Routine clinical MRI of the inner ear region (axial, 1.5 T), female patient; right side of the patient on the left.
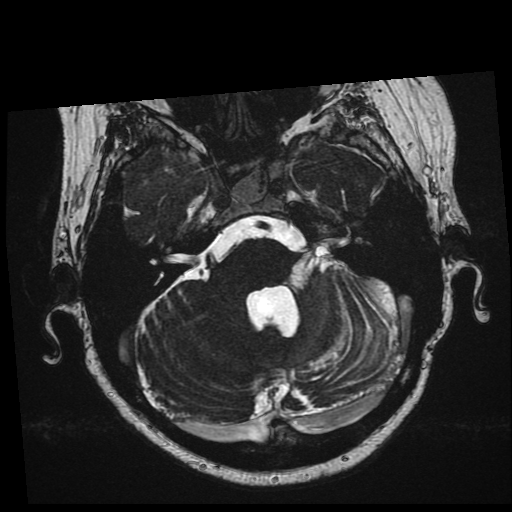
FIESTA, slice 43 of 72 (counted upward, 0.5 mm apart).
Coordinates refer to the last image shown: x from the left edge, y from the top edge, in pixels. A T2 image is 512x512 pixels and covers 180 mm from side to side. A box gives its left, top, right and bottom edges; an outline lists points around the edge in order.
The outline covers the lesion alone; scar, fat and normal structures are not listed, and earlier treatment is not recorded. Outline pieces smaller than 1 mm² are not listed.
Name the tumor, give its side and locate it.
There is a left-sided vestibular schwannoma, outline (x=340, y=239), (x=320, y=240), (x=316, y=243), (x=311, y=243), (x=310, y=249), (x=294, y=264), (x=293, y=271), (x=288, y=277), (x=288, y=282), (x=297, y=289), (x=305, y=289), (x=308, y=286), (x=312, y=271), (x=317, y=268), (x=319, y=257), (x=324, y=253), (x=330, y=253), (x=332, y=250), (x=340, y=248). On this slice it is 24 mm along its longest axis and 11 mm across.
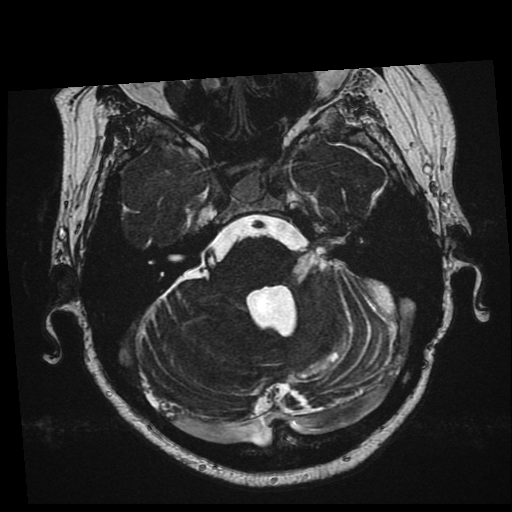
Slice 45 of 72, 1 mm higher.
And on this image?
Tumor: outline (x=333, y=240), (x=325, y=237), (x=316, y=239), (x=308, y=245), (x=308, y=251), (x=297, y=257), (x=295, y=265), (x=292, y=268), (x=292, y=274), (x=295, y=277), (x=296, y=284), (x=302, y=284), (x=305, y=282), (x=306, y=278), (x=310, y=275), (x=313, y=266), (x=325, y=252), (x=330, y=252), (x=337, y=248), (x=337, y=245). On this slice it is 20 mm along its longest axis and 8.7 mm across.
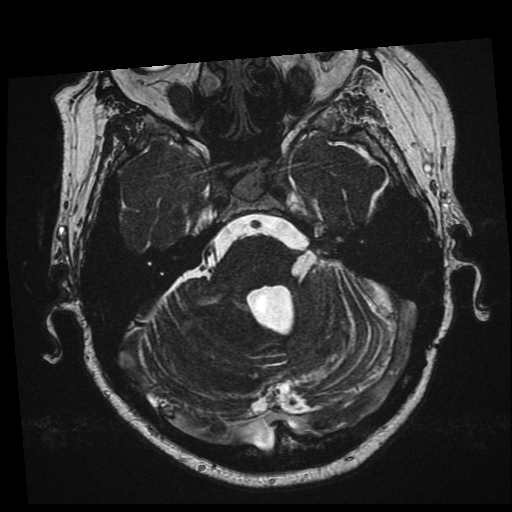
Slice 47 of 72, 1 mm higher.
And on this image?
Tumor: outline (x=321, y=251), (x=314, y=252), (x=312, y=250), (x=309, y=250), (x=306, y=254), (x=300, y=256), (x=295, y=261), (x=295, y=265), (x=291, y=270), (x=292, y=276), (x=295, y=276), (x=297, y=278), (x=297, y=284), (x=302, y=283), (x=303, y=278), (x=307, y=275), (x=307, y=272), (x=316, y=265), (x=318, y=258), (x=320, y=257). On this slice it is 14 mm along its longest axis and 6.7 mm across.
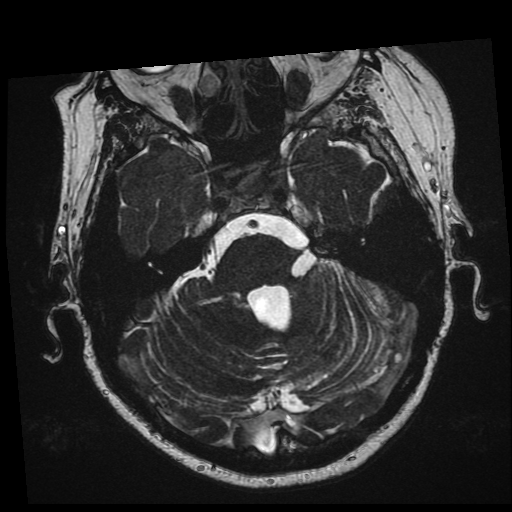
Slice 49 of 72, 1 mm higher.
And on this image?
Tumor: outline (x=310, y=248), (x=306, y=248), (x=305, y=251), (x=297, y=257), (x=297, y=259), (x=291, y=266), (x=290, y=273), (x=293, y=279), (x=301, y=279), (x=307, y=277), (x=308, y=273), (x=315, y=266), (x=315, y=263), (x=317, y=262), (x=318, y=258), (x=315, y=255), (x=315, y=253), (x=310, y=250). On this slice it is 12 mm along its longest axis and 7.3 mm across.
These levels pass through the middle part of a left vestibular schwannoma that spans 18 mm from bottom to top.